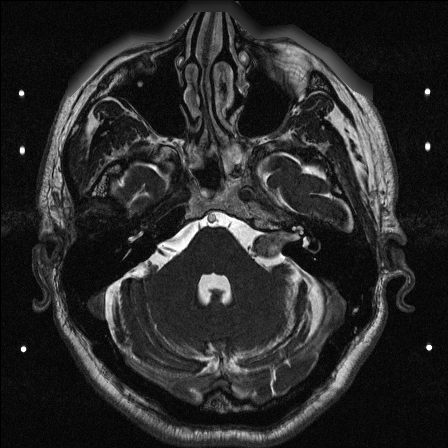
65-year-old male patient. Axial 1.5 T MRI through the skull base and posterior fossa, done to plan Gamma Knife treatment; right side of the patient on the left.
CISS image, slice 29/80 from the bottom; slice spacing 1.5 mm.
FINDINGS:
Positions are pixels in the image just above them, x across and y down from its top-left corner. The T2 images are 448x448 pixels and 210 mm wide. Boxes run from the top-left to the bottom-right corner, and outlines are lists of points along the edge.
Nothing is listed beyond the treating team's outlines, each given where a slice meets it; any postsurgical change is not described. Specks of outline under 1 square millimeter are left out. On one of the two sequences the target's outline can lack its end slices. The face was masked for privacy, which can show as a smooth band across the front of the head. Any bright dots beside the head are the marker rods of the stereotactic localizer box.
Vestibular schwannoma on the left, outline (253, 250), (254, 244), (256, 239), (265, 233), (284, 234), (289, 235), (280, 252), (273, 258), (263, 257), (256, 253). Longest in-plane diameter 18 mm, perpendicular width 12 mm. Compared with the bright fluid it appears gray.
Cochlea on the left, box [292, 226, 303, 234].
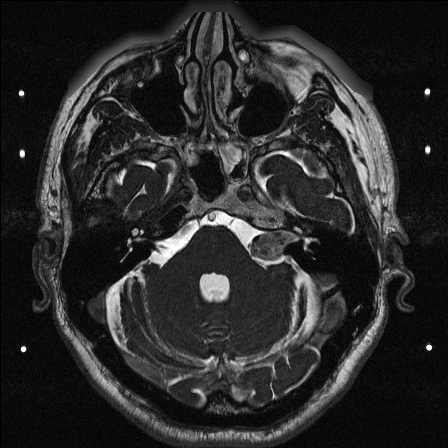
Slice 30 of 80, CISS.
The tumor on this image: outline (251, 249), (253, 256), (255, 257), (272, 261), (280, 256), (287, 246), (297, 241), (293, 239), (290, 234), (286, 232), (266, 232), (260, 234), (253, 240). Longest in-plane diameter 22 mm, perpendicular width 14 mm.
Cochlea on the left, box [294, 227, 302, 233].
Summary:
These levels pass through the lower part of the tumor, which is 16 mm tall in all.
The shortest distance from the tumor to the cochlea, over all slices, is 2.3 mm.